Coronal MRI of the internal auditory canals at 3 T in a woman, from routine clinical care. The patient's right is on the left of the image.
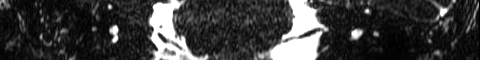
High-resolution T2-weighted (DRIVE), slice 28 of 50 (counted from the front, 0.4 mm apart).
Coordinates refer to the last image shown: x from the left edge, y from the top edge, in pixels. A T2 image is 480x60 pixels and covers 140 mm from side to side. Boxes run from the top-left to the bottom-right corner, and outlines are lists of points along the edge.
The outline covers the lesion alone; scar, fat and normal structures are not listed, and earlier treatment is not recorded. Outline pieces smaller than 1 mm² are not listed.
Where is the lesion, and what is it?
Right vestibular schwannoma: outline (128, 16), (127, 22), (129, 23), (130, 28), (133, 29), (136, 32), (136, 34), (140, 35), (141, 37), (149, 37), (149, 34), (152, 31), (152, 26), (150, 26), (144, 21), (145, 18), (140, 16). On this slice it is 8.6 mm along its longest axis and 5.1 mm across.
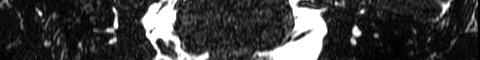
Slice 31 of 50, 1.2 mm further back.
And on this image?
The tumor on this image: box [132, 17, 140, 22]. On this slice it is 2.7 mm along its longest axis and 1.7 mm across.
These levels pass through the back part of a right vestibular schwannoma that spans 8 mm from front to back.